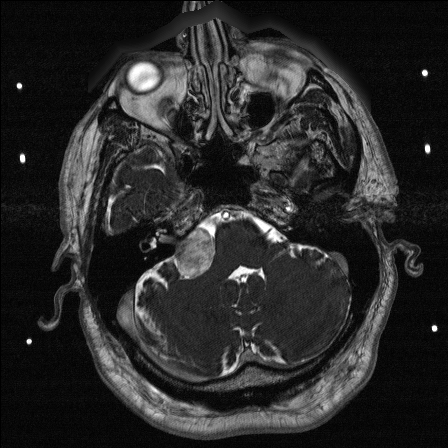
Axial MRI of the head at 1.5 T in a 58-year-old male patient, acquired for Gamma Knife radiosurgery planning. The patient's right is on the left of the image.
Slice 21 of 80, heavily T2-weighted 3D CISS (1.5 mm spacing, numbered from below).
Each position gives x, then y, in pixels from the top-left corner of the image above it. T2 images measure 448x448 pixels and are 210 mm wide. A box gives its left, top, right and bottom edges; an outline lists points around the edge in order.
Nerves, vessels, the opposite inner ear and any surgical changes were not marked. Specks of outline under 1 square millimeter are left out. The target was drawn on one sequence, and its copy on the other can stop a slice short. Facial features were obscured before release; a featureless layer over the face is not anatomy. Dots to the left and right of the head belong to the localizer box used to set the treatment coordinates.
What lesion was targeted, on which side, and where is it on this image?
There is a right-sided vestibular schwannoma (acoustic neuroma), box (x1=173 y1=228 x2=215 y2=277). On this slice it is 24 mm along its longest axis and 21 mm across. It is darker than the cerebrospinal fluid.
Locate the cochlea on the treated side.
Cochlea on the right, box (x1=156 y1=229 x2=167 y2=236).
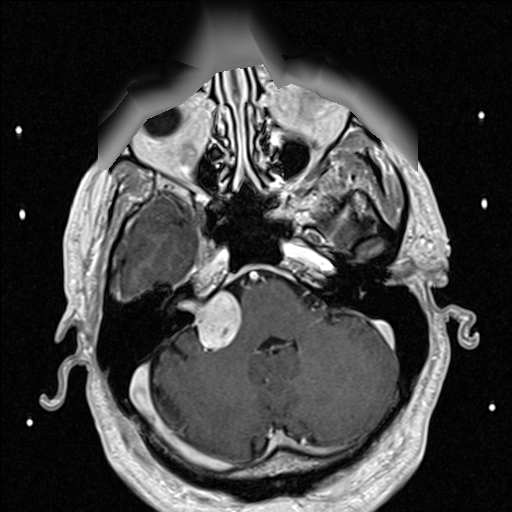
Nearly the same level, contrast-enhanced T1-weighted, slice 43/120.
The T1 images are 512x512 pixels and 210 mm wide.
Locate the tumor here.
Tumor: box (x1=178 y1=291 x2=242 y2=349). On this slice it is 27 mm along its longest axis and 24 mm across. It is bright after contrast.
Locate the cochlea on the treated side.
Cochlea on the right, box (x1=175 y1=294 x2=185 y2=301).
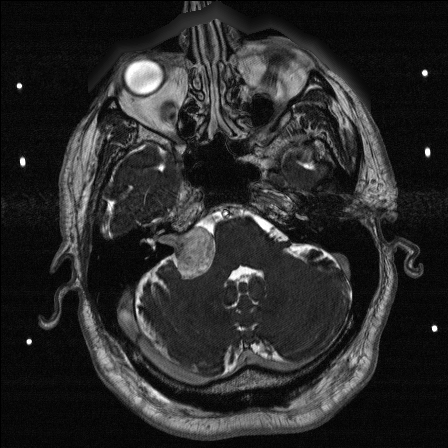
Heavily T2-weighted 3D CISS, one slice higher (22/80).
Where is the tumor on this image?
Tumor: box (x1=157 y1=226 x2=216 y2=278). On this slice it is 28 mm along its longest axis and 24 mm across.
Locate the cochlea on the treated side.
Cochlea on the right, box (x1=157 y1=230 x2=165 y2=234).
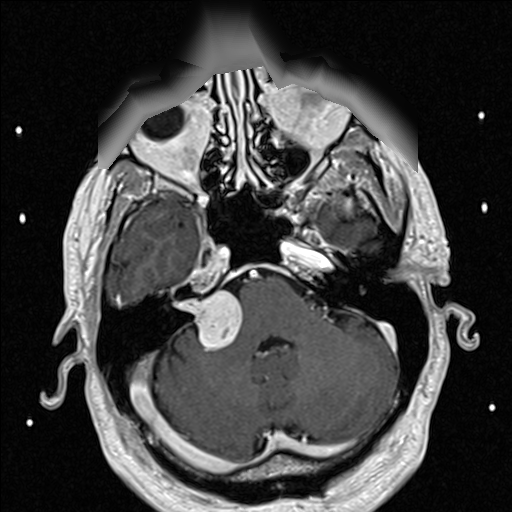
Nearly the same level, contrast-enhanced T1-weighted, slice 44/120.
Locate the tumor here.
Tumor: box (x1=173 y1=291 x2=243 y2=349). On this slice it is 30 mm along its longest axis and 25 mm across. The lesion enhances.
Largest axial size 30 x 25 mm, craniocaudal extent 24 mm, volume 5.7 cm³ (from the T1 outlines on all slices).
The shortest distance from the tumor to the cochlea, over all slices, is 1 mm.